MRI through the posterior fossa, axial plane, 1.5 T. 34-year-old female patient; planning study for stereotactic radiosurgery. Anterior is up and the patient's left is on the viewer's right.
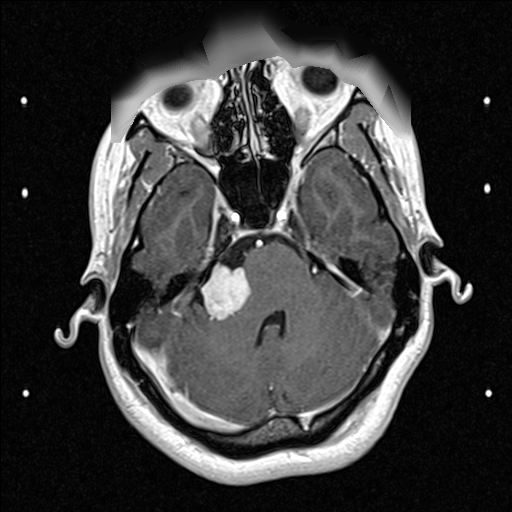
Contrast-enhanced T1-weighted 3D gradient-echo, slice 46 of 120 (counted upward, 1.5 mm apart).
FINDINGS:
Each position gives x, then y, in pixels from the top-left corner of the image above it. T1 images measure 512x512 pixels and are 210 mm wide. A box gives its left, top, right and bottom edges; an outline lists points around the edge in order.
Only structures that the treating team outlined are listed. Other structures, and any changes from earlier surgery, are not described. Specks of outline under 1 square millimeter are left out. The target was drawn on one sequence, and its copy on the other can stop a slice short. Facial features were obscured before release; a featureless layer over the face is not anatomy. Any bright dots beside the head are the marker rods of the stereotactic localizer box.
There is a right-sided vestibular schwannoma, outline (242, 268), (251, 290), (250, 294), (240, 310), (224, 320), (218, 320), (208, 312), (202, 288), (210, 279), (218, 264), (228, 267), (230, 270). It measures 24 x 19 mm on this slice (longest diameter and the width at right angles to it). Enhancement is strong and mostly uniform.
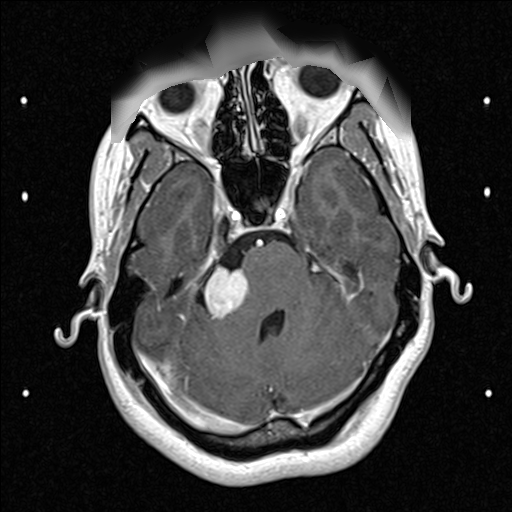
Contrast-enhanced T1-weighted 3D gradient-echo, one slice higher (47/120).
The tumor on this image: outline (243, 270), (249, 288), (248, 293), (242, 304), (222, 319), (212, 315), (206, 302), (204, 291), (208, 281), (217, 267), (233, 272). It measures 22 x 17 mm on this slice (longest diameter and the width at right angles to it). It enhances strongly and fairly evenly.
Summary:
These levels pass through the upper part of a right vestibular schwannoma that spans 28 mm from bottom to top.